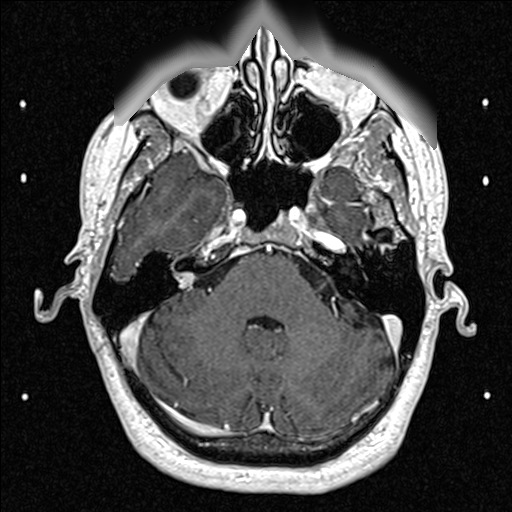
Stereotactic planning MRI (1.5 T), axial, 47-year-old man. Standard radiological display.
Slice 46 of 160, contrast-enhanced T1-weighted (1 mm spacing, numbered from below).
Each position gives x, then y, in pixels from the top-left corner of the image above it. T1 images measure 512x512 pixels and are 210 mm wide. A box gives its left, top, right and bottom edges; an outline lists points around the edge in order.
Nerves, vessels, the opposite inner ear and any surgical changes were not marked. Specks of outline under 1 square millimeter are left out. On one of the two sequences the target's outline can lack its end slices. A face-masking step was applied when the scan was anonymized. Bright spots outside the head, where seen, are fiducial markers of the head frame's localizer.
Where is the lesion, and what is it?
Acoustic neuroma (vestibular schwannoma) on the right, outline [175,274], [184,272], [191,273], [195,276], [195,279], [190,286], [183,289], [179,287], [179,283], [175,277]. On this slice it is 8.7 mm along its longest axis and 6.9 mm across. It is bright after contrast.
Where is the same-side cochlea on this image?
Cochlea on the right, box {"left": 177, "top": 265, "right": 185, "bottom": 270}.
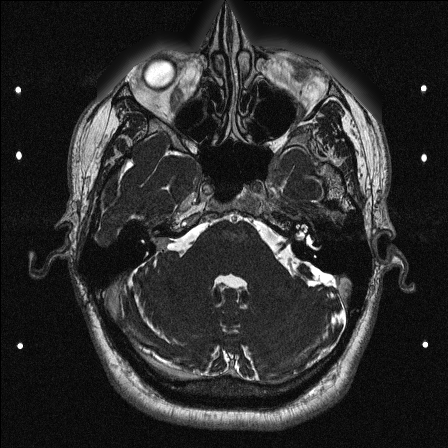
The matching CISS slice (30 of 80).
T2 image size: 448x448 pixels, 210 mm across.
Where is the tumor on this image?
Schwannoma, outline [169,240], [166,247], [160,250], [157,249], [157,246], [154,242], [153,239], [153,238], [162,237], [167,237]. On this slice it is 7.5 mm along its longest axis and 6.2 mm across. It is darker than the cerebrospinal fluid.
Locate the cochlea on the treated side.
Cochlea on the right, box {"left": 155, "top": 231, "right": 159, "bottom": 233}.
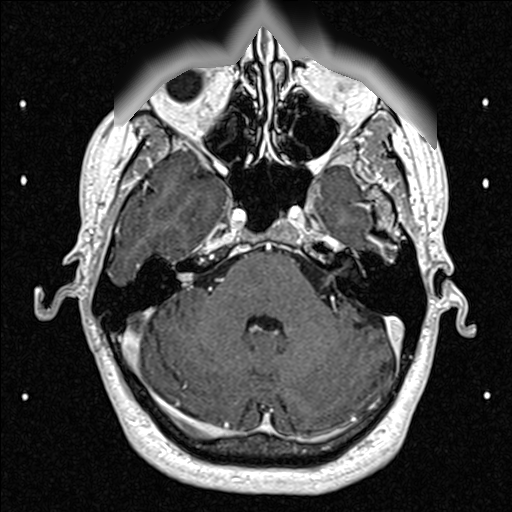
Slice 47 of 160, contrast-enhanced T1-weighted.
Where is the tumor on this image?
Schwannoma, outline [193,274], [191,283], [188,286], [182,286], [184,282], [178,277], [179,274], [191,273]. On this slice it is 6.6 mm along its longest axis and 6.4 mm across.
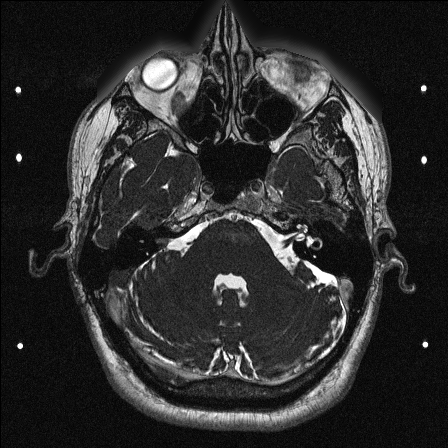
The matching CISS slice (31 of 80).
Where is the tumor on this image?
Schwannoma, box {"left": 156, "top": 238, "right": 166, "bottom": 245}. On this slice it is 5 mm along its longest axis and 3.5 mm across.
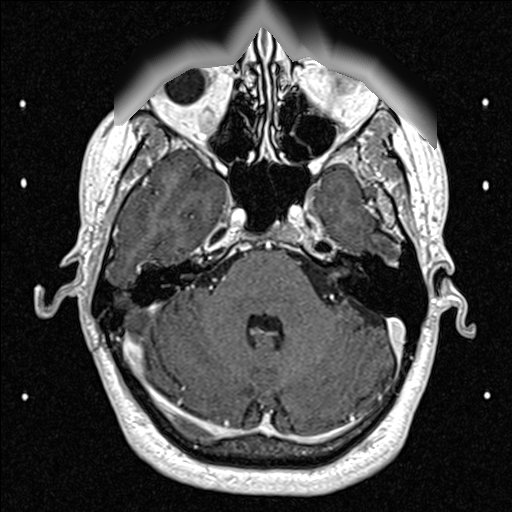
Slice 48 of 160, contrast-enhanced T1-weighted.
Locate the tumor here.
Schwannoma, box {"left": 181, "top": 275, "right": 190, "bottom": 278}. On this slice it is 3.7 mm along its longest axis and 1.4 mm across. The tumor's outline ends on this slice.
Largest axial size 8.7 x 6.9 mm, craniocaudal extent 6 mm, volume 0.16 cm³ (from the T1 outlines on all slices).
At its closest, the tumor reaches to within a millimeter of the cochlea.